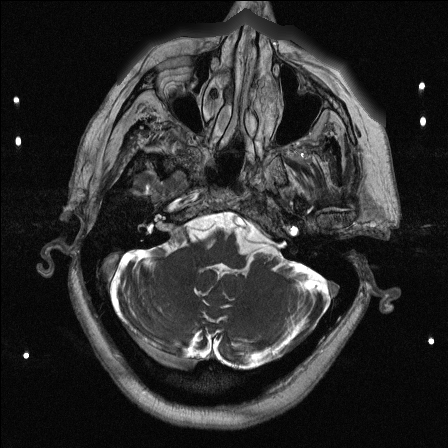
Axial MRI of the head at 1.5 T in a 75-year-old female patient, acquired for Gamma Knife radiosurgery planning. The patient's right is on the left of the image.
Slice 15 of 80, heavily T2-weighted 3D CISS (1.5 mm spacing, numbered from below).
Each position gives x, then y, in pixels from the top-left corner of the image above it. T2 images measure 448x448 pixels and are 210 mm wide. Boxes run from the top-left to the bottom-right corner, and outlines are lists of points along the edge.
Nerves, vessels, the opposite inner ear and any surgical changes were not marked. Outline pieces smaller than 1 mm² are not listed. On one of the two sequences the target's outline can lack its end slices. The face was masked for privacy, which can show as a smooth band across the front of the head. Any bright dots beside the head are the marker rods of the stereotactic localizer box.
On the patient's right side there is a vestibular schwannoma: box [158, 223, 183, 241]. Longest in-plane diameter 13 mm, perpendicular width 7.4 mm. Compared with the bright fluid it appears gray.
The right cochlea: box [154, 214, 166, 221].
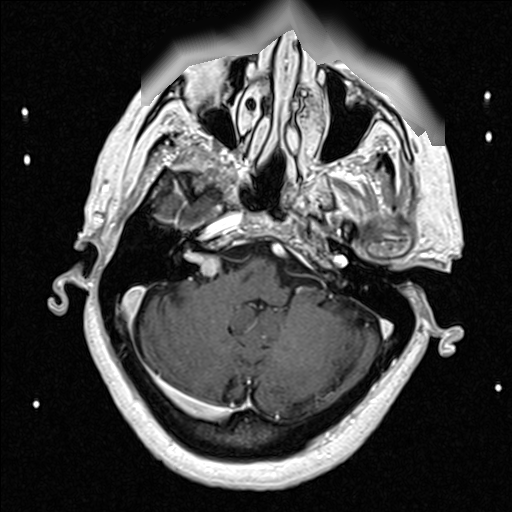
The matching post-gadolinium T1-weighted slice (31 of 120).
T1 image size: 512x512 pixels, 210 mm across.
Schwannoma, outline (185, 254), (187, 252), (192, 252), (216, 258), (220, 264), (218, 271), (212, 277), (204, 275), (201, 271), (200, 265), (187, 260), (184, 257). Longest in-plane diameter 16 mm, perpendicular width 8.7 mm. Enhancement is strong and mostly uniform.
The right cochlea: box [182, 243, 195, 251].
This level passes through the lower part of the tumor, which is 9 mm tall in all.
At its closest, the tumor reaches to within a millimeter of the cochlea.